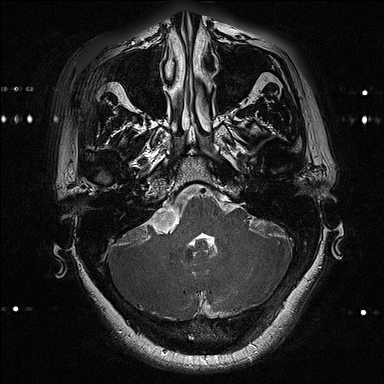
Axial MRI of the head at 1.5 T in a 54-year-old woman, acquired for Gamma Knife radiosurgery planning. The patient's right is on the left of the image.
High-resolution T2-weighted image, slice 16/40 from the bottom; slice spacing 1.5 mm.
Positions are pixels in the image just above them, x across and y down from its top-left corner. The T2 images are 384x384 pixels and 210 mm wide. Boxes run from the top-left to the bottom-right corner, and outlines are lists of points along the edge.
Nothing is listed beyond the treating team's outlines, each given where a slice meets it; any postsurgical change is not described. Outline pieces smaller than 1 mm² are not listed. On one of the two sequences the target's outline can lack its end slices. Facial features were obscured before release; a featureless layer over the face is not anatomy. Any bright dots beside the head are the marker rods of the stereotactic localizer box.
Vestibular schwannoma on the right, outline [178,216], [176,227], [173,231], [169,232], [159,231], [155,227], [153,223], [153,216], [162,206], [165,205], [169,205], [173,208], [176,211]. It measures 15 x 14 mm on this slice (longest diameter and the width at right angles to it).
This level passes through the lower part of a right vestibular schwannoma that spans 21 mm from bottom to top.